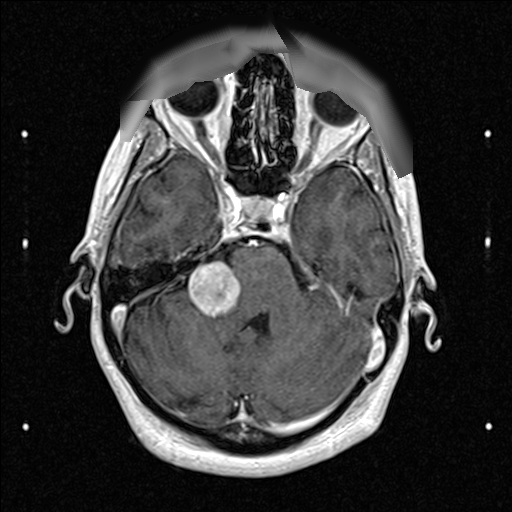
Stereotactic planning MRI (1.5 T), axial, 48-year-old woman. Standard radiological display.
Slice 42 of 120, post-gadolinium T1-weighted (1.5 mm spacing, numbered from below).
Findings:
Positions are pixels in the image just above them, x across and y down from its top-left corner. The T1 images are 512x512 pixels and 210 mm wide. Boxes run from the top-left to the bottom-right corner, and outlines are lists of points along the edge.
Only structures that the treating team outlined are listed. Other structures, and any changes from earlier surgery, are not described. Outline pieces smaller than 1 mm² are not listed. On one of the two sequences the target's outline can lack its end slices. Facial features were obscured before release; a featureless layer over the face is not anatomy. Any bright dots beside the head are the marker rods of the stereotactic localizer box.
Vestibular schwannoma on the right, outline [221,262], [230,268], [240,282], [240,293], [236,306], [228,312], [208,316], [202,312], [190,298], [189,281], [192,274], [200,265]. Longest in-plane diameter 23 mm, perpendicular width 22 mm. Enhancement is strong and mostly uniform.
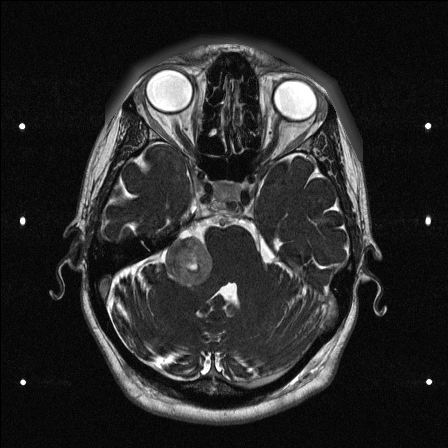
The matching CISS slice (34 of 80).
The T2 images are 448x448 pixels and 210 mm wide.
The tumor on this image: outline [212,259], [207,278], [199,284], [191,285], [179,284], [166,266], [166,255], [171,246], [176,240], [191,237], [196,238], [203,243]. Longest in-plane diameter 23 mm, perpendicular width 22 mm. Compared with the bright fluid it appears gray.
Summary:
This level passes through the middle part of the tumor, which is 32 mm tall in all.